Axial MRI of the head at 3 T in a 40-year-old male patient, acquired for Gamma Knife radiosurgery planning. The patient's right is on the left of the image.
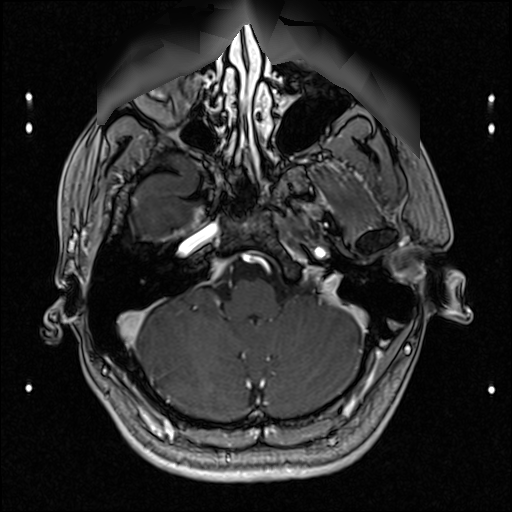
Contrast-enhanced T1-weighted 3D gradient-echo image, slice 27/120 from the bottom; slice spacing 1.5 mm.
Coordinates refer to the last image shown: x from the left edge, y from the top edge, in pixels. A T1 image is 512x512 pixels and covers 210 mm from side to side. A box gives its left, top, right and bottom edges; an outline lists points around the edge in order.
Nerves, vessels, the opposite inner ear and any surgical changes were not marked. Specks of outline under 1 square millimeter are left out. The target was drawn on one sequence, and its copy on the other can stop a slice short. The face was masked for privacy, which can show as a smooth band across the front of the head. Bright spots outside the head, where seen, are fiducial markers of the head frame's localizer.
This slice is below the outlined tumor.
Right cochlea: box {"left": 167, "top": 264, "right": 172, "bottom": 268}.
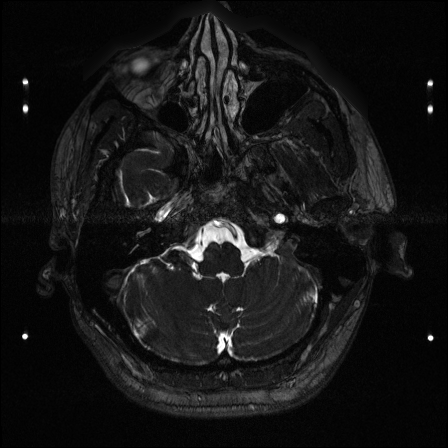
The matching high-resolution T2-weighted (CISS) slice (21 of 80).
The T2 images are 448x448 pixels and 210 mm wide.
This slice is below the outlined tumor.
Right cochlea: box {"left": 146, "top": 228, "right": 151, "bottom": 232}.
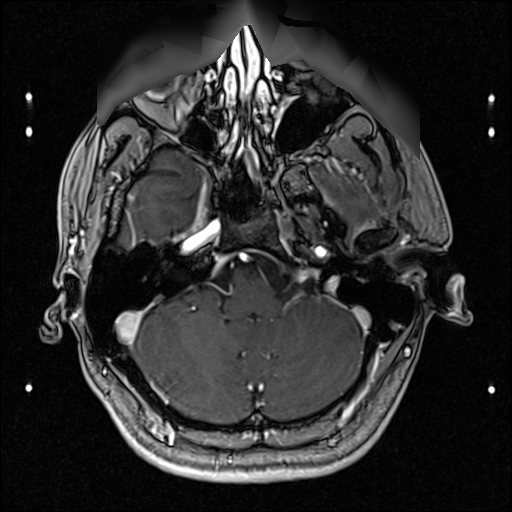
Slice 28 of 120, contrast-enhanced T1-weighted 3D gradient-echo.
Right cochlea: 2 parts, box {"left": 160, "top": 259, "right": 168, "bottom": 268}; box {"left": 169, "top": 262, "right": 173, "bottom": 268}.
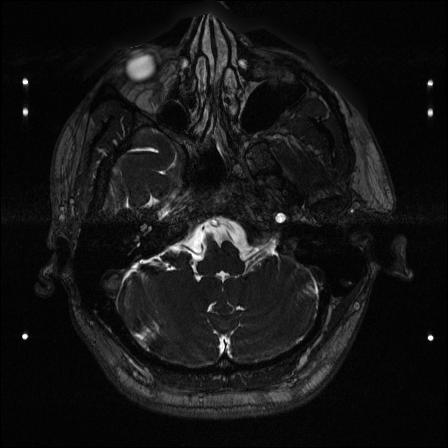
The matching high-resolution T2-weighted (CISS) slice (22 of 80).
Right cochlea: 2 parts, box {"left": 140, "top": 224, "right": 147, "bottom": 231}; box {"left": 148, "top": 226, "right": 152, "bottom": 232}.
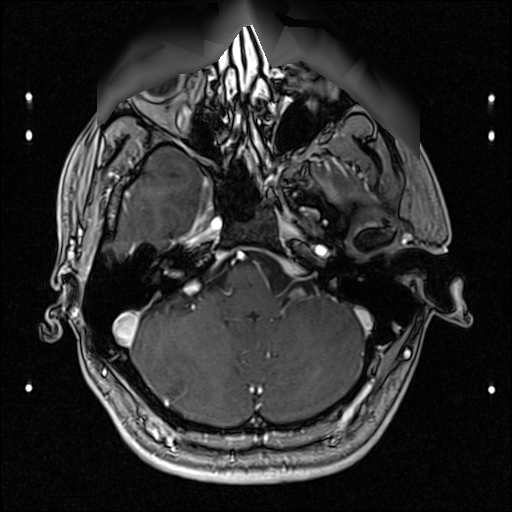
Slice 29 of 120, contrast-enhanced T1-weighted 3D gradient-echo.
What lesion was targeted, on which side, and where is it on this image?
Right vestibular schwannoma: box {"left": 183, "top": 281, "right": 200, "bottom": 295}. On this slice it is 7.3 mm along its longest axis and 5 mm across. It is bright after contrast. This is the lowest slice with a tumor outline.
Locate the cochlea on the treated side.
Right cochlea: box {"left": 160, "top": 260, "right": 173, "bottom": 269}.
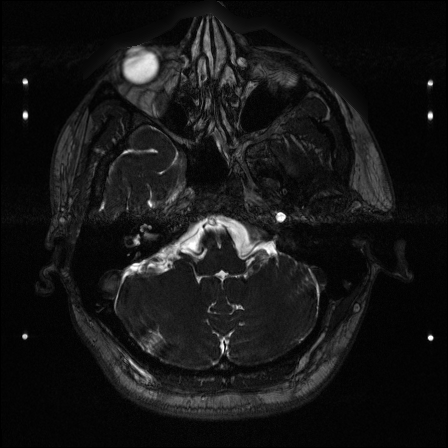
The matching high-resolution T2-weighted (CISS) slice (23 of 80).
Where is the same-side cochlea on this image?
Right cochlea: box {"left": 140, "top": 224, "right": 152, "bottom": 232}.
These levels pass through the lower part of the tumor, which is 14 mm tall in all.
At their closest over all slices, the outlines of the tumor and the cochlea are 2.4 mm apart.